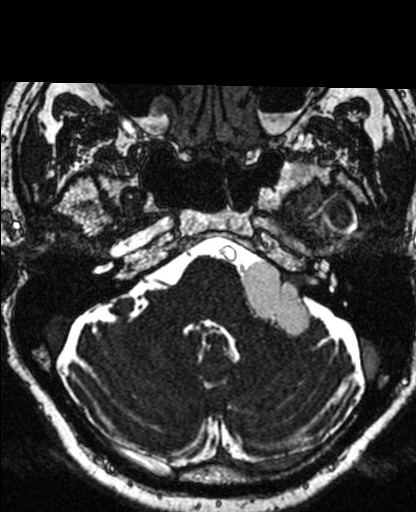
Axial 1.5 T MRI through the temporal bones and posterior fossa of a male patient; standard radiological display.
Heavily T2-weighted 3D CISS, slice 32 of 64 (counted upward, 0.7 mm apart).
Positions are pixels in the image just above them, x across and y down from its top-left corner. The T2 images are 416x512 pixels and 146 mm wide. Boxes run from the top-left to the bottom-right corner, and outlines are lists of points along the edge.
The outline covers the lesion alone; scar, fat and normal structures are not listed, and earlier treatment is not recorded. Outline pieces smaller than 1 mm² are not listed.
Vestibular schwannoma on the left, box [242, 261, 310, 337]. On this slice it is 30 mm along its longest axis and 23 mm across. It is darker than the cerebrospinal fluid.
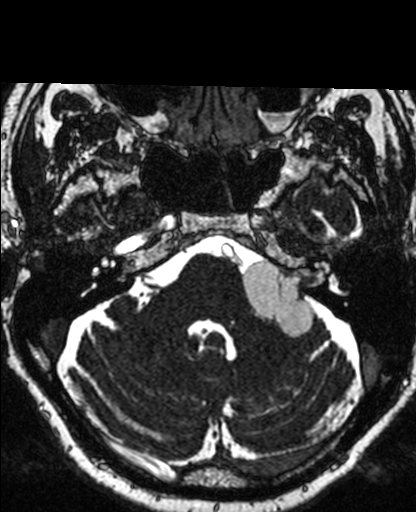
Slice 34 of 64, 1.4 mm higher.
The tumor on this image: box [243, 261, 315, 339]. On this slice it is 31 mm along its longest axis and 24 mm across. It is darker than the cerebrospinal fluid.
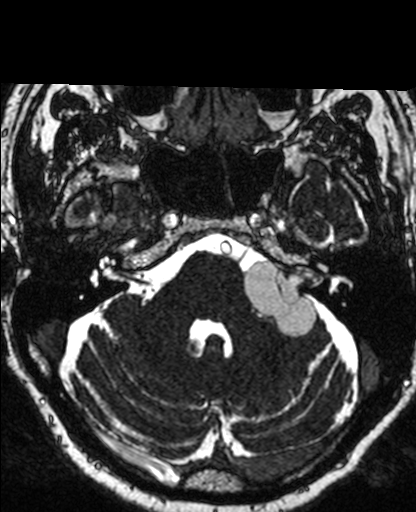
Slice 36 of 64, 1.4 mm higher.
The tumor on this image: box [244, 261, 318, 340]. On this slice it is 32 mm along its longest axis and 25 mm across.
These levels pass through the middle part of a left vestibular schwannoma that spans 22 mm from bottom to top.